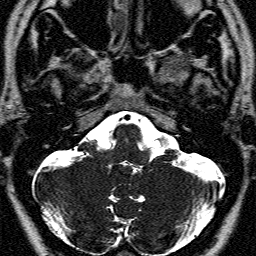
Routine clinical MRI of the inner ear region (axial, 1 T), woman; right side of the patient on the left.
T2-weighted, slice 6 of 30 (counted upward, 0.8 mm apart).
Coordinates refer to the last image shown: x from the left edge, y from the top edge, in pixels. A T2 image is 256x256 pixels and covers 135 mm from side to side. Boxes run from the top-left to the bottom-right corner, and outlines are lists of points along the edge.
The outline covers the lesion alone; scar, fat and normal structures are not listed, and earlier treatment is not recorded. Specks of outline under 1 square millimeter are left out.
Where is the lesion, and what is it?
Vestibular schwannoma (acoustic neuroma) on the left, box [160, 135, 169, 147]. It measures 7.2 x 4.5 mm on this slice (longest diameter and the width at right angles to it). This is the lowest slice with a tumor outline.
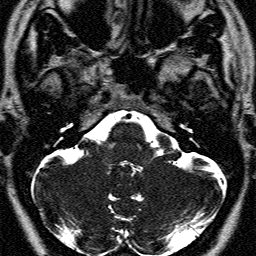
Slice 8 of 30.
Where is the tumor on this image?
Schwannoma, outline (159, 135), (158, 141), (161, 143), (161, 147), (164, 148), (165, 150), (170, 149), (170, 147), (171, 147), (170, 138), (167, 136), (164, 136), (164, 135). It measures 9.3 x 6.6 mm on this slice (longest diameter and the width at right angles to it). Its signal is lower than that of CSF on this sequence.
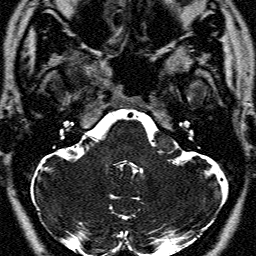
Slice 10 of 30.
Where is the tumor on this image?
Schwannoma, outline (156, 132), (156, 134), (155, 134), (156, 144), (161, 148), (161, 150), (163, 150), (165, 152), (172, 151), (174, 149), (174, 144), (173, 144), (172, 139), (169, 138), (168, 136), (166, 136), (164, 133). It measures 13 x 8.1 mm on this slice (longest diameter and the width at right angles to it). Its signal is lower than that of CSF on this sequence.
These levels pass through the lower part of the tumor, which is 14 mm tall in all.